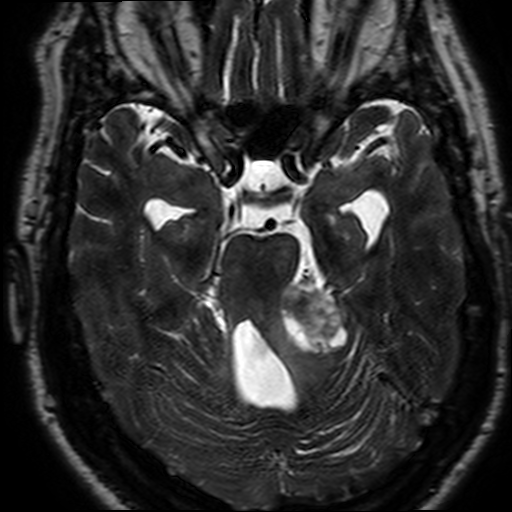
Axial MRI of the internal auditory canals at 3 T in a man, from routine clinical care. The patient's right is on the left of the image. The plane is angled, so extents across slices are measured along the stack.
Slice 46 of 60, thin-slice T2-weighted (0.8 mm spacing, numbered from below).
Findings:
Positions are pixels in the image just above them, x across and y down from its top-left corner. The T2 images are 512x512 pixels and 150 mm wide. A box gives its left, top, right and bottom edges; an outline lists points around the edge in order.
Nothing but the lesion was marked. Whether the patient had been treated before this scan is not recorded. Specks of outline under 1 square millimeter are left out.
Vestibular schwannoma on the left, outline (287, 283), (278, 296), (278, 315), (283, 332), (292, 347), (316, 354), (341, 350), (349, 335), (337, 306), (335, 291), (323, 283). Longest in-plane diameter 25 mm, perpendicular width 20 mm.
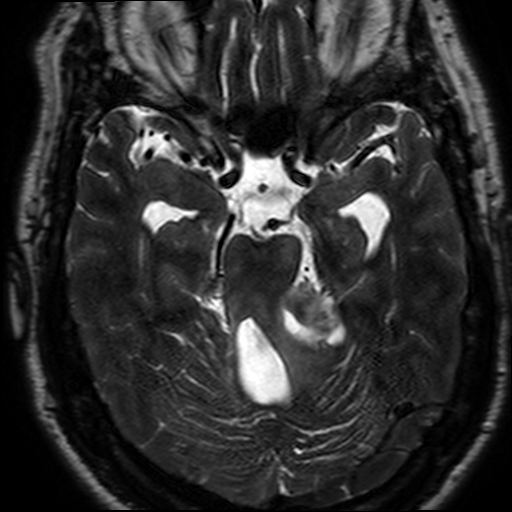
Slice 48 of 60.
Tumor: outline (287, 287), (283, 307), (284, 329), (287, 335), (298, 340), (313, 353), (320, 353), (326, 348), (340, 348), (346, 336), (346, 327), (328, 287), (324, 283), (314, 282). Longest in-plane diameter 24 mm, perpendicular width 18 mm.
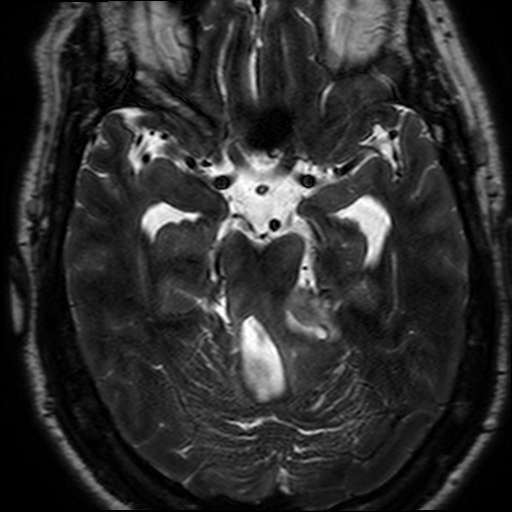
Slice 50 of 60.
Tumor: outline (292, 287), (287, 292), (282, 306), (283, 319), (288, 329), (298, 337), (311, 342), (331, 344), (338, 341), (342, 336), (342, 328), (330, 300), (312, 289). Longest in-plane diameter 21 mm, perpendicular width 15 mm. Its signal is lower than that of CSF on this sequence.
IMPRESSION:
These levels pass through the upper part of a left vestibular schwannoma that spans 33 mm from bottom to top.